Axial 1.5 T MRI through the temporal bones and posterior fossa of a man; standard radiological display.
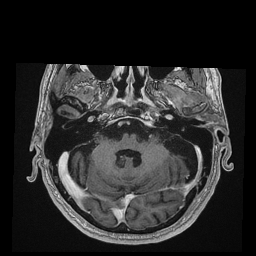
Slice 31 of 116, contrast-enhanced T1-weighted (1.5 mm spacing, numbered from below).
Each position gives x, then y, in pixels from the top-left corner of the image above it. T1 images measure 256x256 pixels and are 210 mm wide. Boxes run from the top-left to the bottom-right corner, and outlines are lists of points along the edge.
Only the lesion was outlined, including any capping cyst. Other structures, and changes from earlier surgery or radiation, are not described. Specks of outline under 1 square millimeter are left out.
Right acoustic neuroma (vestibular schwannoma): box {"left": 95, "top": 132, "right": 99, "bottom": 136}. It measures 4.5 x 2.8 mm on this slice (longest diameter and the width at right angles to it). This is the lowest slice with a tumor outline.
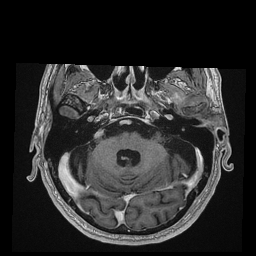
1.5 mm higher: slice 32/116.
Tumor: outline [103,129], [98,129], [93,134], [93,137], [95,139], [98,139], [101,136], [103,136], [103,134], [104,134]. It measures 11 x 7 mm on this slice (longest diameter and the width at right angles to it). It enhances and is brighter than brain.
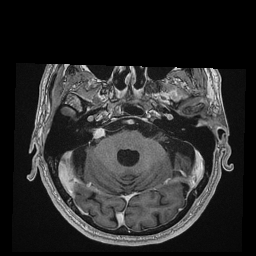
1.5 mm higher: slice 33/116.
Tumor: outline [92,129], [93,138], [95,140], [105,136], [105,129], [103,129], [103,128], [94,128], [94,129]. It measures 12 x 11 mm on this slice (longest diameter and the width at right angles to it).
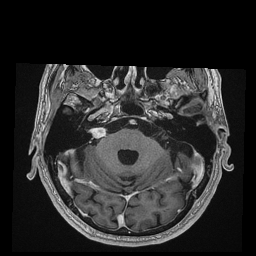
1.5 mm higher: slice 34/116.
Tumor: outline [87,130], [87,133], [91,133], [93,138], [96,138], [96,139], [100,139], [102,137], [105,137], [106,132], [107,132], [107,129], [104,127], [94,127], [94,128], [90,128], [89,130]. It measures 17 x 10 mm on this slice (longest diameter and the width at right angles to it).
Right acoustic neuroma (vestibular schwannoma), 17 x 10 mm at its widest on T1, 12 mm craniocaudally; volume 0.82 cm³.